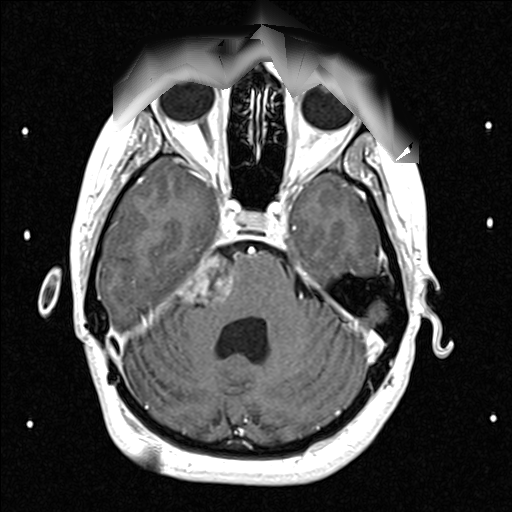
Stereotactic planning MRI (1.5 T), axial, 42-year-old woman. Standard radiological display.
Post-gadolinium T1-weighted image, slice 44/120 from the bottom; slice spacing 1.5 mm.
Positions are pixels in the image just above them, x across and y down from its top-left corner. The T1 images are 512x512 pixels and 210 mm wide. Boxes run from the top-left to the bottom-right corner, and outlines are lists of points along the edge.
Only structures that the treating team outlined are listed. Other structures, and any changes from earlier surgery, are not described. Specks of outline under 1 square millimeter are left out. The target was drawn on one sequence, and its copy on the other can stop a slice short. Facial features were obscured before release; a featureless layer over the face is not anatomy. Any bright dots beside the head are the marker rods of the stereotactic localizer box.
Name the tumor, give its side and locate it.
There is a right-sided vestibular schwannoma, outline (231 264), (231 290), (227 299), (214 305), (189 304), (179 299), (178 292), (181 287), (211 256), (220 255). It measures 26 x 18 mm on this slice (longest diameter and the width at right angles to it). Enhancement is heterogeneous, with some poorly enhancing parts.
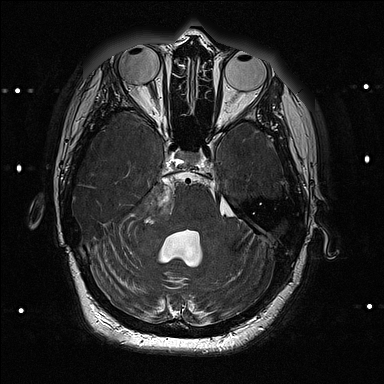
T2-weighted 3D turbo spin-echo image at about the same level (slice 27 of 40).
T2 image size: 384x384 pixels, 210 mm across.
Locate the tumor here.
Tumor: outline (173 190), (172 210), (169 217), (160 221), (141 220), (133 216), (133 212), (135 208), (157 185), (165 183). It measures 26 x 18 mm on this slice (longest diameter and the width at right angles to it). Compared with the bright fluid it appears gray.
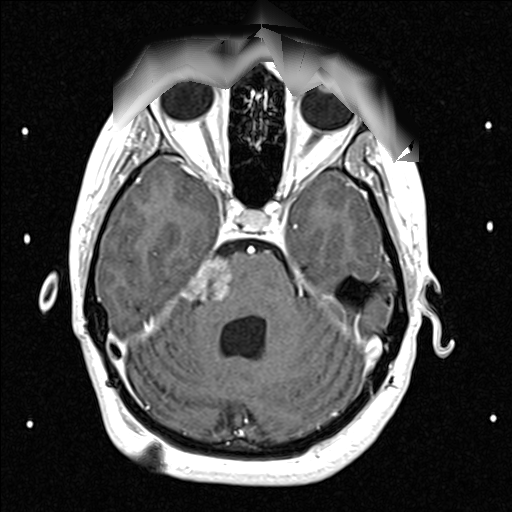
Next slice up, post-gadolinium T1-weighted (45 of 120).
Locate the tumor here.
Tumor: outline (187 298), (186 293), (193 280), (207 261), (215 258), (223 259), (230 265), (232 271), (231 283), (228 295), (225 298), (200 301). It measures 22 x 17 mm on this slice (longest diameter and the width at right angles to it). The lesion enhances.
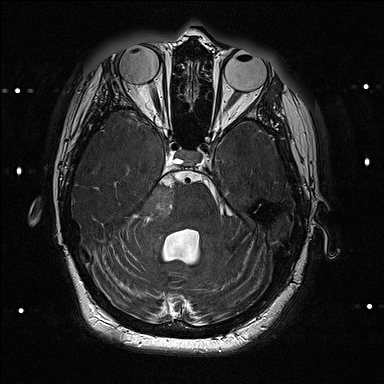
T2-weighted 3D turbo spin-echo image at about the same level (slice 28 of 40).
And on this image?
Tumor: outline (172 191), (173 195), (172 204), (170 213), (168 216), (149 218), (139 216), (138 212), (143 202), (155 187), (161 185), (166 186). It measures 23 x 17 mm on this slice (longest diameter and the width at right angles to it).
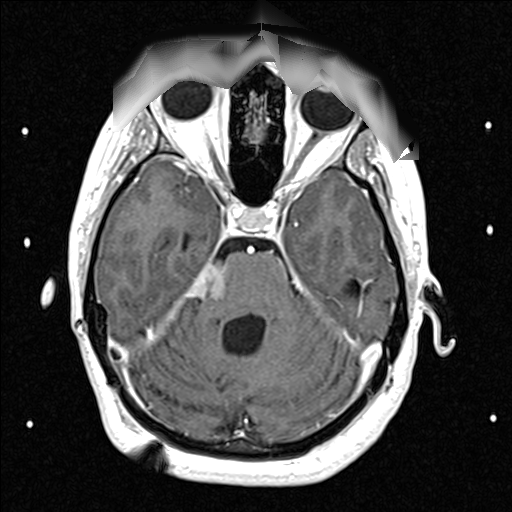
Next slice up, post-gadolinium T1-weighted (46 of 120).
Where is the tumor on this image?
Tumor: outline (191 294), (190 291), (192 288), (202 277), (208 265), (211 263), (219 265), (223 269), (227 278), (225 291), (221 298), (215 301), (204 300). It measures 16 x 14 mm on this slice (longest diameter and the width at right angles to it).
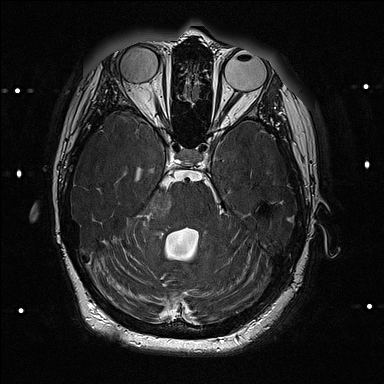
T2-weighted 3D turbo spin-echo image at about the same level (slice 29 of 40).
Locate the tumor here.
Tumor: outline (167 194), (170 201), (168 211), (165 216), (161 218), (153 217), (143 213), (141 211), (150 199), (155 190), (158 189), (164 191). It measures 17 x 15 mm on this slice (longest diameter and the width at right angles to it).
These levels pass through the upper part of the tumor, which is 26 mm tall in all.